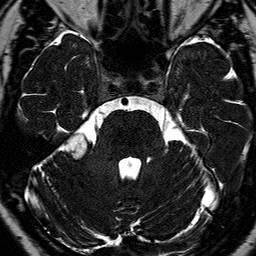
Axial MRI of the internal auditory canals at 1.5 T in a man, from routine clinical care. The patient's right is on the left of the image.
T2-weighted 3D DRIVE, slice 31 of 40 (counted upward, 0.7 mm apart).
Findings:
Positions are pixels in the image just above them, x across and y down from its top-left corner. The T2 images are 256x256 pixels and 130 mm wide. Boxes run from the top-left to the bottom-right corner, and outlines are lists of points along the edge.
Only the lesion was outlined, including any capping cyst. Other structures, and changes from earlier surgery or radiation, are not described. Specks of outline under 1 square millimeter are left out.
On the patient's right side there is an acoustic neuroma (vestibular schwannoma): box {"x1": 64, "y1": 133, "x2": 91, "y2": 162}. On this slice it is 15 mm along its longest axis and 14 mm across.
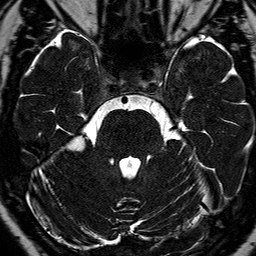
Slice 33 of 40, 1.4 mm higher.
Tumor: box {"x1": 65, "y1": 135, "x2": 86, "y2": 152}. On this slice it is 12 mm along its longest axis and 9.2 mm across.
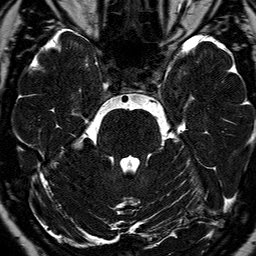
Slice 35 of 40, 1.4 mm higher.
Tumor: box {"x1": 72, "y1": 138, "x2": 84, "y2": 150}. On this slice it is 7.8 mm along its longest axis and 6 mm across. It is darker than the cerebrospinal fluid.
Summary:
These levels pass through the upper part of the tumor, which is 24 mm tall in all.